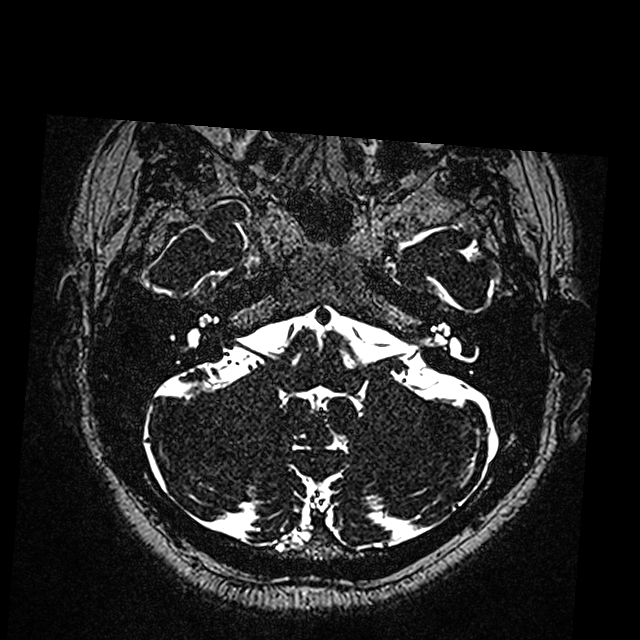
Axial 1.5 T MRI through the temporal bones and posterior fossa of a man; standard radiological display.
Slice 32 of 72, T2-weighted 3D SPACE (0.6 mm spacing, numbered from below).
FINDINGS:
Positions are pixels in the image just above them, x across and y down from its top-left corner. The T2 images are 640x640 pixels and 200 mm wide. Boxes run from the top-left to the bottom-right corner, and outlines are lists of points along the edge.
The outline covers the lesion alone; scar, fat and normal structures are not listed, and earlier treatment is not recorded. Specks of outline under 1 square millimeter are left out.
There is a right-sided acoustic neuroma (vestibular schwannoma), box x1=223, y1=333, x2=234, y2=349. On this slice it is 5.3 mm along its longest axis and 4 mm across. The tumor's outline begins on this slice and continues upward.
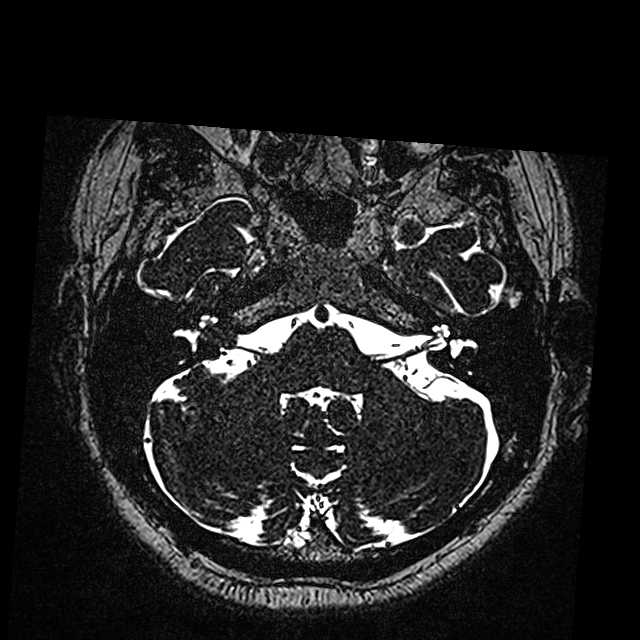
Slice 34 of 72, 1.2 mm higher.
The tumor on this image: outline (x=205, y=332), (x=206, y=337), (x=209, y=340), (x=218, y=345), (x=228, y=348), (x=234, y=348), (x=237, y=345), (x=238, y=342), (x=237, y=335), (x=233, y=334), (x=224, y=327), (x=211, y=325), (x=208, y=327), (x=207, y=331). On this slice it is 11 mm along its longest axis and 5.9 mm across. Compared with the bright fluid it appears gray.
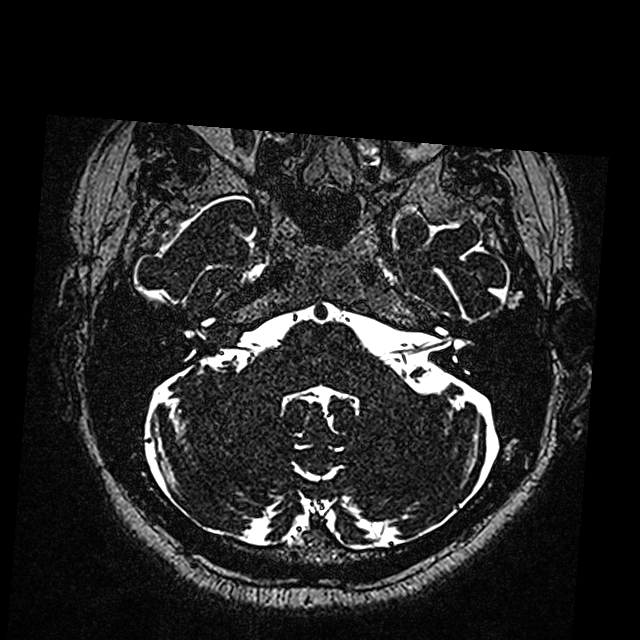
Slice 36 of 72, 1.2 mm higher.
The tumor on this image: outline (x=208, y=328), (x=209, y=337), (x=215, y=344), (x=221, y=347), (x=229, y=348), (x=235, y=347), (x=241, y=338), (x=241, y=335), (x=238, y=334), (x=236, y=331), (x=219, y=323), (x=215, y=323). On this slice it is 11 mm along its longest axis and 7 mm across.
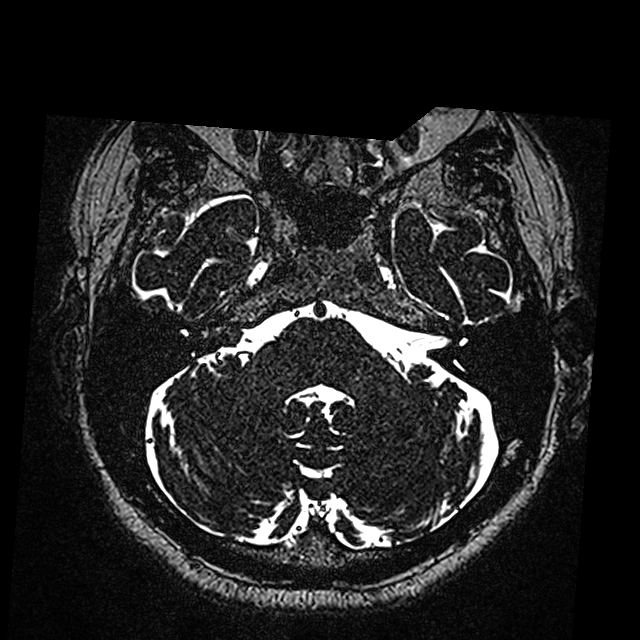
Slice 38 of 72, 1.2 mm higher.
The tumor on this image: outline (x=223, y=329), (x=223, y=331), (x=221, y=332), (x=221, y=337), (x=222, y=337), (x=223, y=343), (x=225, y=344), (x=226, y=347), (x=235, y=347), (x=236, y=343), (x=240, y=340), (x=240, y=330), (x=237, y=328), (x=225, y=328), (x=225, y=329). On this slice it is 6.9 mm along its longest axis and 6.3 mm across.
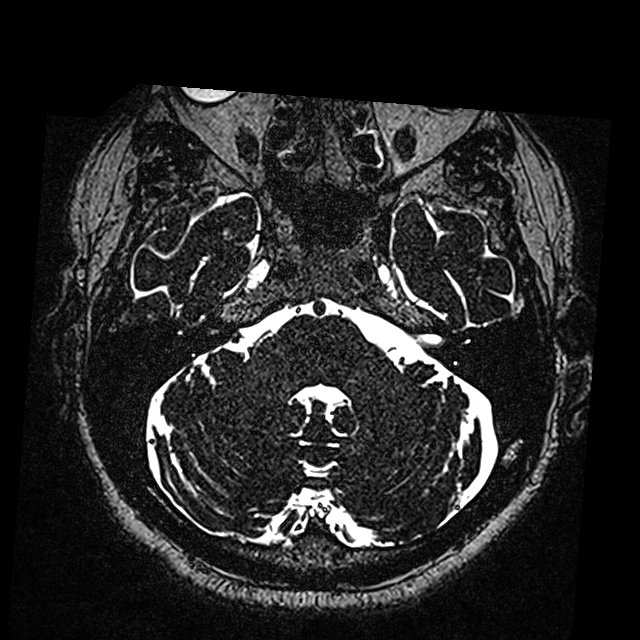
Slice 40 of 72, 1.2 mm higher.
The tumor on this image: box x1=232, y1=333, x2=243, y2=344. On this slice it is 3.9 mm along its longest axis and 2.7 mm across.
Summary:
Right acoustic neuroma (vestibular schwannoma), 11 x 5.9 mm at its widest on T2, 6 mm craniocaudally; volume 0.19 cm³.